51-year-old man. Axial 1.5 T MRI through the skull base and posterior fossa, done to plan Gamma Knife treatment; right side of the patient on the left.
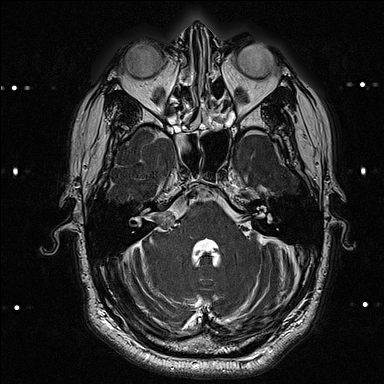
T2-weighted 3D turbo spin-echo, slice 16 of 40 (counted upward, 1.5 mm apart).
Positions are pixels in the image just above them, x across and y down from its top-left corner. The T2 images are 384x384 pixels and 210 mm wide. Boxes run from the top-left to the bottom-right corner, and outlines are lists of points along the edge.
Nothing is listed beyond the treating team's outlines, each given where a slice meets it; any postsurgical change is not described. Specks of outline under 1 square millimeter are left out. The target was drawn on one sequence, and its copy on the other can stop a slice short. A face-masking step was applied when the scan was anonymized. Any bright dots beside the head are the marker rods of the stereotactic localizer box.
On the patient's right side there is a vestibular schwannoma: outline [175, 217], [173, 224], [168, 230], [163, 230], [158, 226], [158, 224], [151, 220], [151, 218], [154, 213], [165, 210], [171, 211]. It measures 14 x 11 mm on this slice (longest diameter and the width at right angles to it). Compared with the bright fluid it appears gray.
The right cochlea: box left=142, top=208, right=150, bottom=215.
This level passes through the middle part of a right vestibular schwannoma that spans 9 mm from bottom to top.
The shortest distance from the tumor to the cochlea, over all slices, is 2 mm.